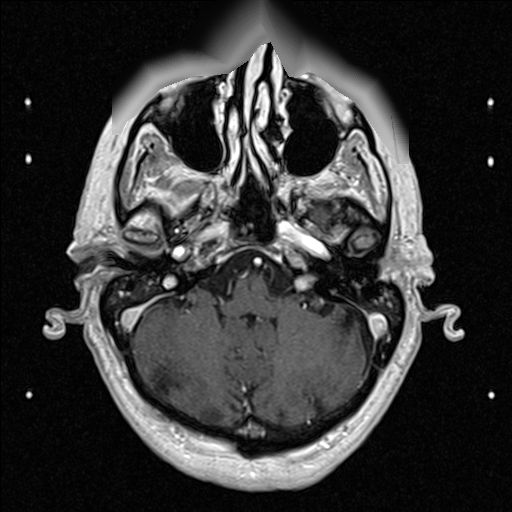
Stereotactic planning MRI (1.5 T), axial, 63-year-old woman. Standard radiological display.
Slice 46 of 120, contrast-enhanced T1-weighted (1.5 mm spacing, numbered from below).
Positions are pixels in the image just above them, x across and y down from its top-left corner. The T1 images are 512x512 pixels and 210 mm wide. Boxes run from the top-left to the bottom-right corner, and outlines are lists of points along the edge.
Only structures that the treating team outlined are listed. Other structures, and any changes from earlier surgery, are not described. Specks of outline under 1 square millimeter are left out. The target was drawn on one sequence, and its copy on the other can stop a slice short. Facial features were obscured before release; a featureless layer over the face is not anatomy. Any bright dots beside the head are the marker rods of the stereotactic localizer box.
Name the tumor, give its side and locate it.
Left vestibular schwannoma (acoustic neuroma): box x1=294, y1=275, x2=316, y2=291. On this slice it is 9.3 mm along its longest axis and 6 mm across. It enhances and is brighter than brain.
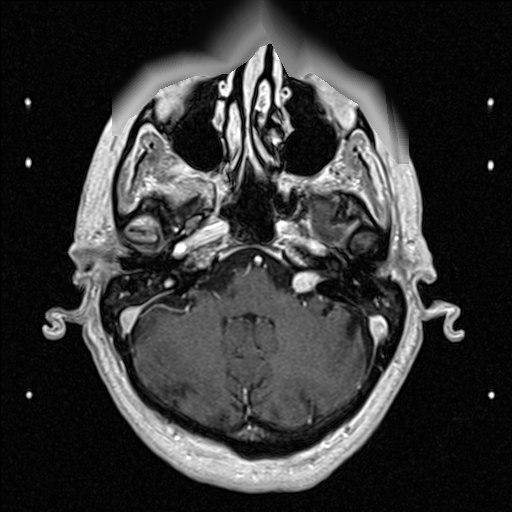
Next slice up, contrast-enhanced T1-weighted (47 of 120).
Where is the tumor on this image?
Tumor: box x1=292, y1=271, x2=324, y2=293. On this slice it is 14 mm along its longest axis and 8.7 mm across. Enhancement is strong and mostly uniform.
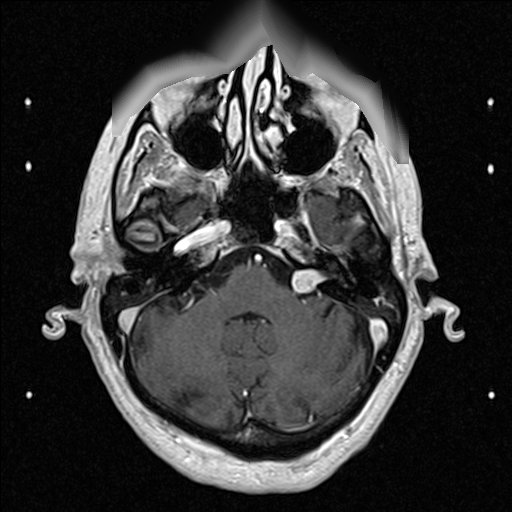
Next slice up, contrast-enhanced T1-weighted (48 of 120).
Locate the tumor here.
Tumor: box x1=291, y1=269, x2=327, y2=294. On this slice it is 15 mm along its longest axis and 10 mm across.
Left vestibular schwannoma (acoustic neuroma), 15 x 10 mm at its widest on T1, 10 mm craniocaudally; volume 0.57 cm³.